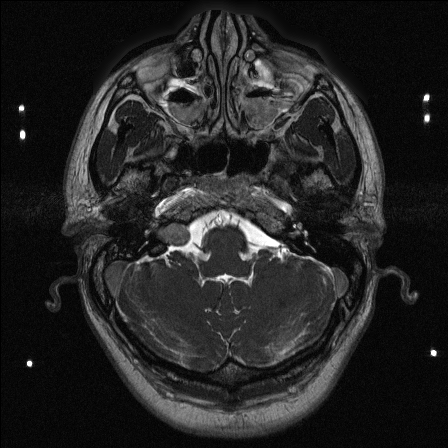
MRI through the posterior fossa, axial plane, 1.5 T. 32-year-old man; planning study for stereotactic radiosurgery. Anterior is up and the patient's left is on the viewer's right.
High-resolution T2-weighted (CISS), slice 17 of 80 (counted upward, 1.5 mm apart).
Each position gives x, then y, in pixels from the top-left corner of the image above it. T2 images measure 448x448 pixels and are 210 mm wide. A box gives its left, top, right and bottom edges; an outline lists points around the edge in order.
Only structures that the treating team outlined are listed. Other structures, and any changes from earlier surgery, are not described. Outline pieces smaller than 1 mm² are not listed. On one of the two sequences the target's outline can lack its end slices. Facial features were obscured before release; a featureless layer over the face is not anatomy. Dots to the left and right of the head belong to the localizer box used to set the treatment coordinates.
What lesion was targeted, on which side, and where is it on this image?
On the patient's right side there is a vestibular schwannoma (acoustic neuroma): box (x1=157 y1=224 x2=190 y2=246). Longest in-plane diameter 16 mm, perpendicular width 10 mm. It is darker than the cerebrospinal fluid.
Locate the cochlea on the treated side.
The right cochlea: box (x1=152 y1=223 x2=158 y2=227).
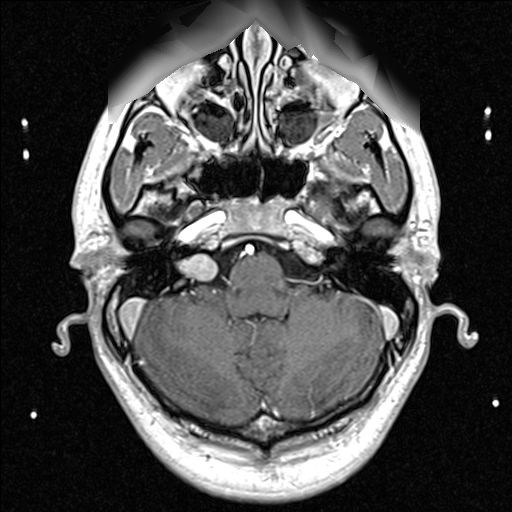
Nearly the same level, contrast-enhanced T1-weighted, slice 29/120.
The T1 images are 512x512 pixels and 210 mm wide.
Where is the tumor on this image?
Schwannoma, box (x1=177 y1=254 x2=218 y2=281). Longest in-plane diameter 17 mm, perpendicular width 11 mm. The lesion enhances fairly homogeneously.
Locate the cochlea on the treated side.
The right cochlea: box (x1=172 y1=253 x2=181 y2=260).
This level passes through the lower part of a right vestibular schwannoma (acoustic neuroma) that spans 16 mm from bottom to top.
At its closest, the tumor reaches to within a millimeter of the cochlea.